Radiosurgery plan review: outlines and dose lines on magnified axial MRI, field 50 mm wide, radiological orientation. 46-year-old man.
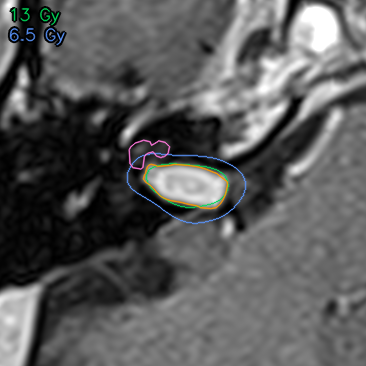
Contrast-enhanced T1-weighted 3D gradient-echo, largest cross-section of the target.
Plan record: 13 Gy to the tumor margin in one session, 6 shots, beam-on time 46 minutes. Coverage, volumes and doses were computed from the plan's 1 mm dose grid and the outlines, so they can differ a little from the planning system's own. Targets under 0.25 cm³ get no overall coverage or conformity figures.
Orange: the target, a right vestibular schwannoma. Green: the 13 Gy prescription isodose line. Blue: the 6.5 Gy line, half the prescription. Pink: the right cochlea. The prescription line covers about 96% of the target on this slice. Part of the cochlea is inside the 6.5 Gy line here.
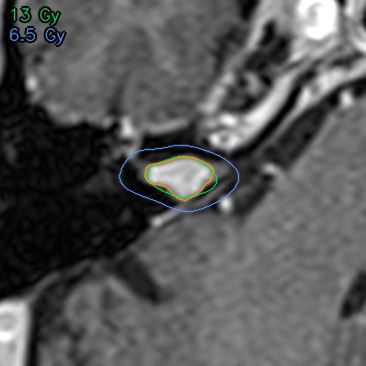
Upper level, contrast-enhanced T1-weighted 3D gradient-echo.
The prescription line covers about 94% of the target on this slice.
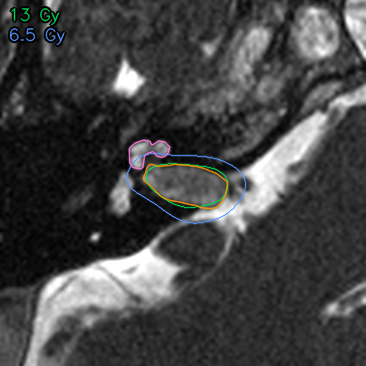
CISS, level of the cochlea.
The prescription line covers about 95% of the target on this slice. Part of the cochlea is inside the 6.5 Gy line here.
The 13 Gy line is the 48% isodose (maximum about 27 Gy). It encloses 0.29 cm³ and covers about 94% of the 0.26 cm³ target, with selectivity near 0.85, a Paddick index near 0.79 and a gradient index near 3.0.
Whole-cochlea dose: mean ~4.7 Gy, maximum ~11.8 Gy.